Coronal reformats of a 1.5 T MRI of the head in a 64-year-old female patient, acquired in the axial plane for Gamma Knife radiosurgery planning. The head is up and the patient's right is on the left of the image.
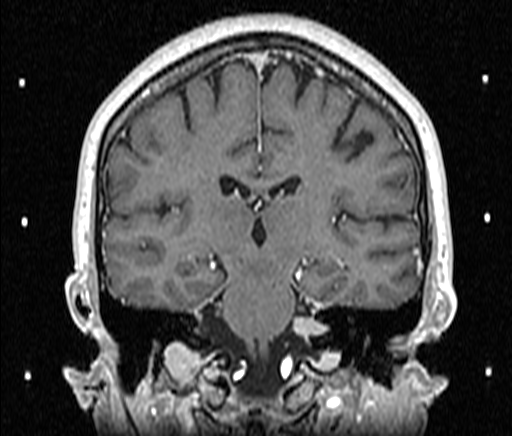
Coronal view, contrast-enhanced T1-weighted.
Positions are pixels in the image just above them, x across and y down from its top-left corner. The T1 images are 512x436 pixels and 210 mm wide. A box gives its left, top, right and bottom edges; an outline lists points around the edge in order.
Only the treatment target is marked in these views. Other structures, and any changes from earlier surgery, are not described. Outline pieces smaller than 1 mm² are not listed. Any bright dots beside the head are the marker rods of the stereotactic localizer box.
Vestibular schwannoma (acoustic neuroma) on the left, box [294, 317, 327, 338]. Transverse 14 mm, craniocaudal 8.6 mm in this plane. It enhances strongly and fairly evenly.
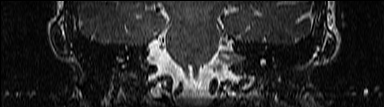
T2-weighted 3D turbo spin-echo, same coronal plane.
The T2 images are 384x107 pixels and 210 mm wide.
The tumor on this image: box [219, 50, 244, 66]. Transverse 14 mm, craniocaudal 8.8 mm in this plane. It is darker than the cerebrospinal fluid.
From the outlines on all axial T1 slices, the tumor spans 16 mm from side to side, 10 mm from front to back and 10 mm from bottom to top; its volume is 0.56 cm³.